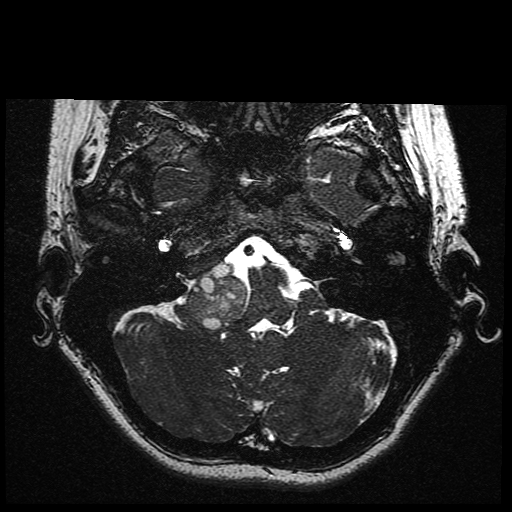
Routine MRI of the internal auditory meatuses and cerebellopontine angles, axial plane, 1.5 T, female patient. The patient's left is on the viewer's right.
Slice 33 of 96, high-resolution T2-weighted (FIESTA) (0.4 mm spacing, numbered from below).
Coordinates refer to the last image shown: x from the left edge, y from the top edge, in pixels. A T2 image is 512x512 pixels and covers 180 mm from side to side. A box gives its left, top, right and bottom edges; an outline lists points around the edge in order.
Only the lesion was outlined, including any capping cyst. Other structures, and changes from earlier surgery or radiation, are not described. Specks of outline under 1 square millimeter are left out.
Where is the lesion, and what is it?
On the patient's right side there is a vestibular schwannoma (acoustic neuroma): outline [229, 263], [214, 265], [199, 276], [189, 289], [186, 301], [187, 314], [194, 323], [203, 325], [209, 330], [221, 329], [243, 314], [247, 291], [245, 284], [232, 274]. Longest in-plane diameter 24 mm, perpendicular width 21 mm. Its signal is lower than that of CSF on this sequence.
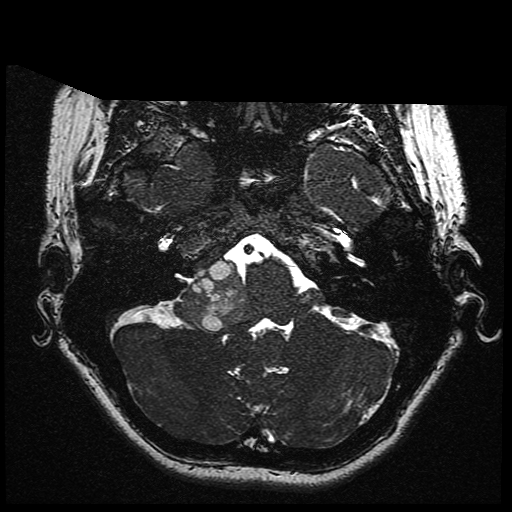
Slice 36 of 96, 1.2 mm higher.
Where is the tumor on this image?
Schwannoma, outline [229, 260], [211, 262], [208, 267], [196, 273], [189, 288], [180, 295], [180, 301], [174, 303], [177, 318], [202, 331], [238, 327], [249, 319], [247, 289], [238, 276], [236, 267]. Longest in-plane diameter 28 mm, perpendicular width 25 mm. It is darker than the cerebrospinal fluid.
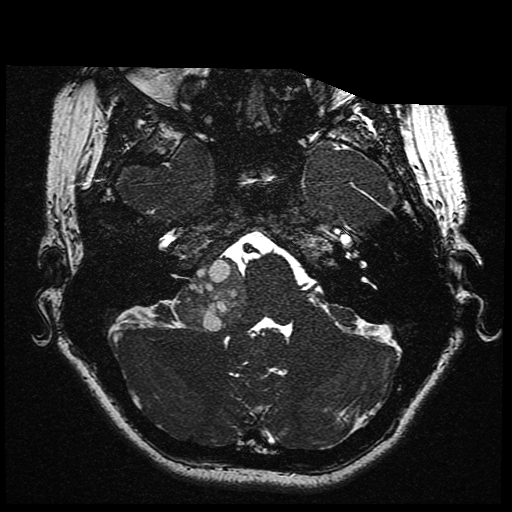
Slice 39 of 96, 1.2 mm higher.
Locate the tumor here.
Schwannoma, outline [228, 256], [220, 256], [191, 274], [174, 302], [176, 318], [194, 332], [217, 333], [243, 316], [246, 305], [245, 278], [238, 264]. Longest in-plane diameter 29 mm, perpendicular width 24 mm. Compared with the bright fluid it appears gray.
These levels pass through the middle part of the tumor, which is 33 mm tall in all.